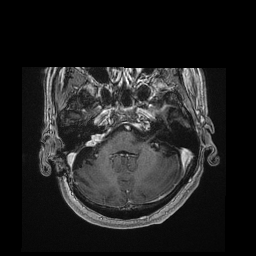
Routine MRI of the internal auditory meatuses and cerebellopontine angles, axial plane, 1.5 T, female patient. The patient's left is on the viewer's right.
Slice 40 of 116, post-gadolinium T1-weighted (1.5 mm spacing, numbered from below).
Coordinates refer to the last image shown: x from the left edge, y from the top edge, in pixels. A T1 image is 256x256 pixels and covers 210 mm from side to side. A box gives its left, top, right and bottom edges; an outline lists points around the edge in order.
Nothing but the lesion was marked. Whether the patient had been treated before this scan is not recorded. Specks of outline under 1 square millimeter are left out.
Right vestibular schwannoma (acoustic neuroma): outline (105,134), (91,135), (91,140), (86,142), (85,146), (86,147), (95,147), (97,144), (100,144), (103,141), (103,139), (105,138). On this slice it is 19 mm along its longest axis and 10 mm across. It enhances and is brighter than brain.
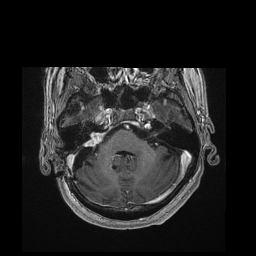
Slice 41 of 116.
Tumor: outline (106,134), (103,132), (92,132), (92,133), (90,133), (90,139), (87,142), (85,142), (83,144), (83,146), (85,146), (85,147), (94,147), (94,146), (100,144), (105,139). On this slice it is 21 mm along its longest axis and 12 mm across.
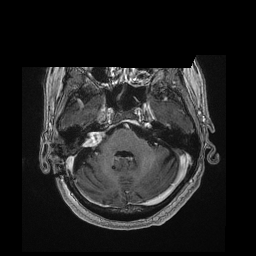
Slice 42 of 116.
Tumor: outline (105,132), (90,132), (90,133), (88,133), (86,139), (82,143), (82,146), (85,148), (95,147), (102,140), (104,140). On this slice it is 22 mm along its longest axis and 13 mm across. Enhancement is heterogeneous, with some poorly enhancing parts.
These levels pass through the middle part of the tumor, which is 15 mm tall in all.